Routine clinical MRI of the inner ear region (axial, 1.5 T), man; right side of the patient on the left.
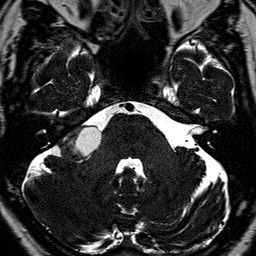
High-resolution T2-weighted (DRIVE) image, slice 23/40 from the bottom; slice spacing 0.7 mm.
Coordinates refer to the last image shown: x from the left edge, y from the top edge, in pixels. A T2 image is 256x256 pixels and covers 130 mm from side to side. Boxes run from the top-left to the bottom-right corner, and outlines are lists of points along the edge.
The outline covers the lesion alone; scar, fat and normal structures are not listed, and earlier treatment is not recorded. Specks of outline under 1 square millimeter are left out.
There is a right-sided vestibular schwannoma (acoustic neuroma), outline (97,126), (82,125), (74,131), (67,133), (67,135), (58,143), (62,150), (63,156), (67,160), (72,160), (77,163), (82,163), (90,158), (92,153), (98,150), (102,141), (102,132). It measures 23 x 17 mm on this slice (longest diameter and the width at right angles to it).
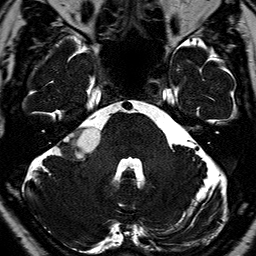
Slice 25 of 40, 1.4 mm higher.
The tumor on this image: outline (100,130), (95,127), (88,126), (77,128), (70,132), (59,143), (62,156), (67,160), (85,161), (87,157), (97,148), (101,141). It measures 23 x 16 mm on this slice (longest diameter and the width at right angles to it).
These levels pass through the upper part of a right vestibular schwannoma (acoustic neuroma) that spans 24 mm from bottom to top.